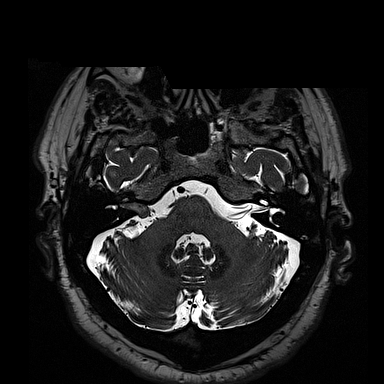
Routine clinical MRI of the inner ear region (axial, 3 T), man; right side of the patient on the left.
T2-weighted 3D SPACE, slice 28 of 60 (counted upward, 0.5 mm apart).
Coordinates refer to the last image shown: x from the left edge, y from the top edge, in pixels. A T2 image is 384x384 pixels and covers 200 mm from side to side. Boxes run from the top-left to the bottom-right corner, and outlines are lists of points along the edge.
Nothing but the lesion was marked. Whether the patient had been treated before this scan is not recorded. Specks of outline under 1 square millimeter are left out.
Right acoustic neuroma (vestibular schwannoma): box [123, 202, 150, 219]. It measures 15 x 7.9 mm on this slice (longest diameter and the width at right angles to it). Its signal is lower than that of CSF on this sequence.
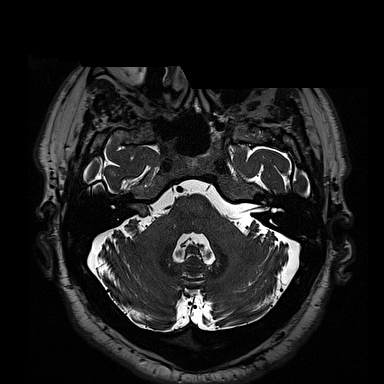
Slice 30 of 60.
Schwannoma, box [129, 203, 149, 218]. It measures 12 x 7.8 mm on this slice (longest diameter and the width at right angles to it). It is darker than the cerebrospinal fluid.
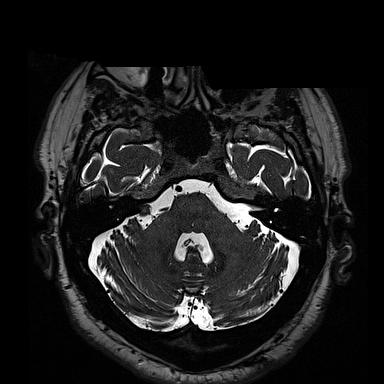
Slice 32 of 60.
Schwannoma, box [140, 204, 150, 215]. It measures 7.3 x 6.2 mm on this slice (longest diameter and the width at right angles to it). It is darker than the cerebrospinal fluid.
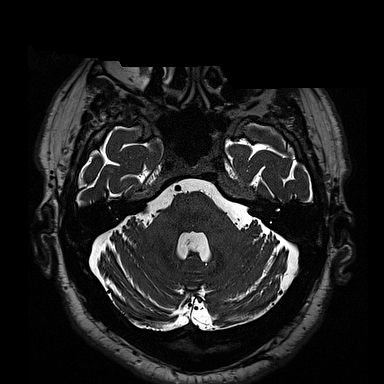
Slice 34 of 60.
Schwannoma, box [144, 206, 150, 214]. It measures 4.8 x 2.4 mm on this slice (longest diameter and the width at right angles to it). This is the highest slice with a tumor outline.
These levels pass through the upper part of a right acoustic neuroma (vestibular schwannoma) that spans 8.5 mm from bottom to top.